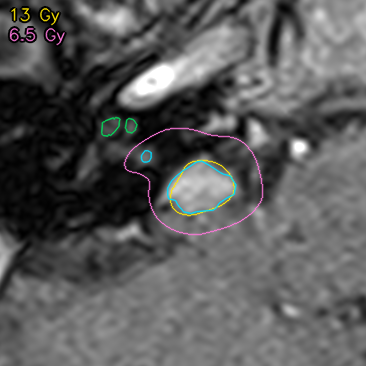
Close-up axial MR images (50 mm field) with the lines of a single-session Gamma Knife plan; 52-year-old male patient, patient's left on the viewer's right.
Contrast-enhanced T1-weighted 3D gradient-echo, lower part of the target.
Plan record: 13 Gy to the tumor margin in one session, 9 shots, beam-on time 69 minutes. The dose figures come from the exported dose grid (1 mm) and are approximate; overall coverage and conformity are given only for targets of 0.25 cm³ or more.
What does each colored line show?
A right acoustic neuroma (vestibular schwannoma) is outlined in cyan. The prescription dose of 13 Gy is drawn in yellow and the 6.5 Gy isodose in pink. The green line outlines the right cochlea. The prescription line covers about 91% of the target on this slice. The cochlea lies outside the 6.5 Gy line on this slice.
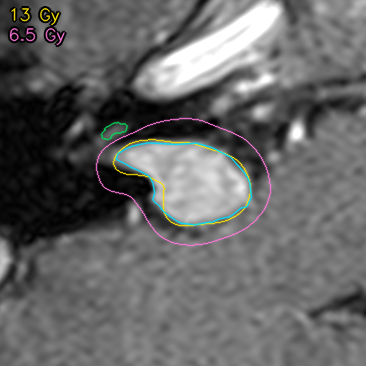
Level of the largest cross-section, contrast-enhanced T1-weighted 3D gradient-echo.
The prescription line covers about 96% of the target on this slice. The cochlea lies outside the 6.5 Gy line on this slice.
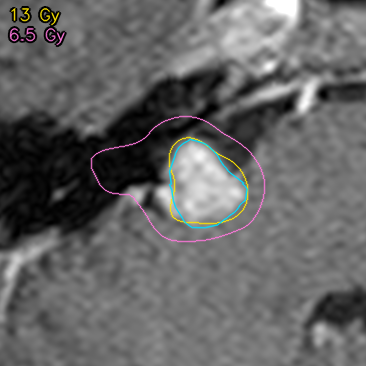
Upper level, contrast-enhanced T1-weighted 3D gradient-echo.
The prescription line covers about 97% of the target on this slice.
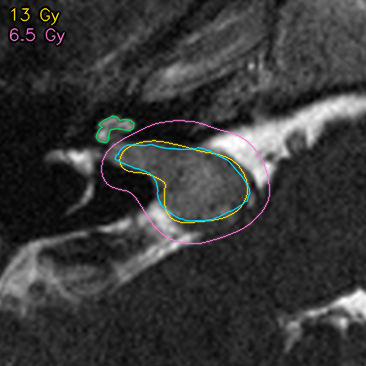
Thin-slice T2-weighted CISS, level of the cochlea.
The prescription line covers about 96% of the target on this slice. The cochlea lies outside the 6.5 Gy line on this slice.
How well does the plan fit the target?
The 13 Gy line is the 51% isodose (maximum about 26 Gy). It encloses 0.90 cm³ and covers about 95% of the 0.82 cm³ target, with selectivity near 0.86, a Paddick index near 0.82 and a gradient index near 2.8.
Over all its slices, the cochlea receives a mean dose of about 1.7 Gy and a maximum of about 4 Gy.